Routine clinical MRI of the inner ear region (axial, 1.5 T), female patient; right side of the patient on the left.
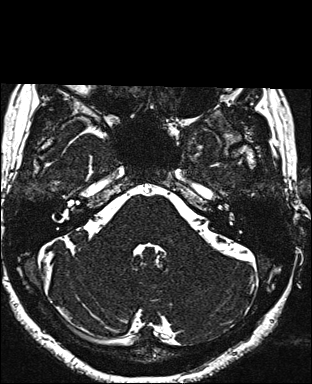
CISS, slice 29 of 64 (counted upward, 0.7 mm apart).
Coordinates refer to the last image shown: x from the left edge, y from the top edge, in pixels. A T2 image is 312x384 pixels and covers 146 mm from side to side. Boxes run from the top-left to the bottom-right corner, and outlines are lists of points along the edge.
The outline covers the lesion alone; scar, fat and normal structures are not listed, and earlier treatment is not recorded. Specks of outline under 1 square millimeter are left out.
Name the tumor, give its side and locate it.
On the patient's left side there is a vestibular schwannoma (acoustic neuroma): box x1=218, y1=211, x2=226, y2=217. Longest in-plane diameter 4.2 mm, perpendicular width 3.5 mm. This slice clips the lower edge of the tumor.
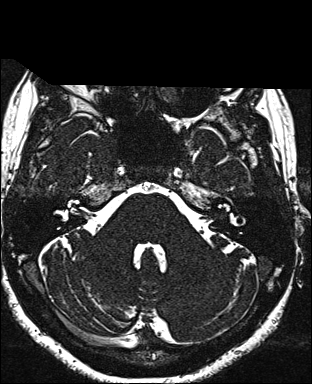
1.4 mm higher: slice 31/64.
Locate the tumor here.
Schwannoma, box x1=208, y1=209, x2=229, y2=222. Longest in-plane diameter 10 mm, perpendicular width 5.7 mm. Compared with the bright fluid it appears gray.
These levels pass through the lower part of a left vestibular schwannoma (acoustic neuroma) that spans 7 mm from bottom to top.